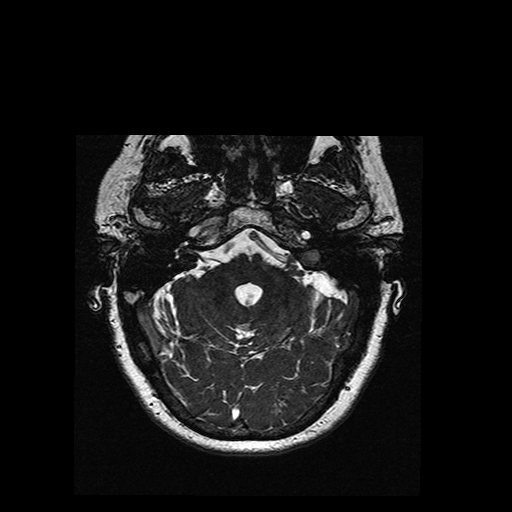
Routine MRI of the internal auditory meatuses and cerebellopontine angles, axial plane, 1.5 T, female patient. The patient's left is on the viewer's right.
High-resolution T2-weighted (FIESTA) image, slice 61/144 from the bottom; slice spacing 0.4 mm.
FINDINGS:
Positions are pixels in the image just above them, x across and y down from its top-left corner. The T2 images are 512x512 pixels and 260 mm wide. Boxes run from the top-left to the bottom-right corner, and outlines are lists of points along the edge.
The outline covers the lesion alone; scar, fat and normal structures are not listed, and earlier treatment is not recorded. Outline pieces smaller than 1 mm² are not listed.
Vestibular schwannoma on the left, box [288, 255, 295, 262]. It measures 4.3 x 4.2 mm on this slice (longest diameter and the width at right angles to it).
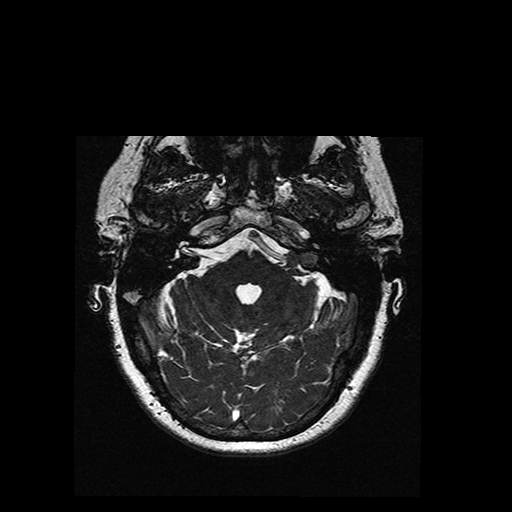
1.2 mm higher: slice 64/144.
Tumor: box [287, 252, 301, 266]. It measures 9 x 8.3 mm on this slice (longest diameter and the width at right angles to it). Compared with the bright fluid it appears gray.
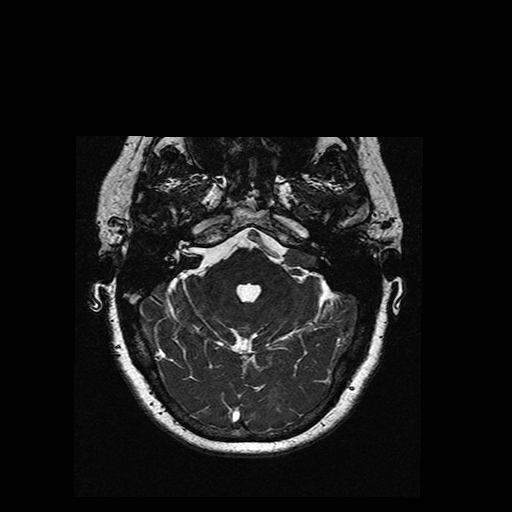
1.2 mm higher: slice 67/144.
Tumor: box [285, 249, 304, 266]. It measures 11 x 11 mm on this slice (longest diameter and the width at right angles to it). Its signal is lower than that of CSF on this sequence.
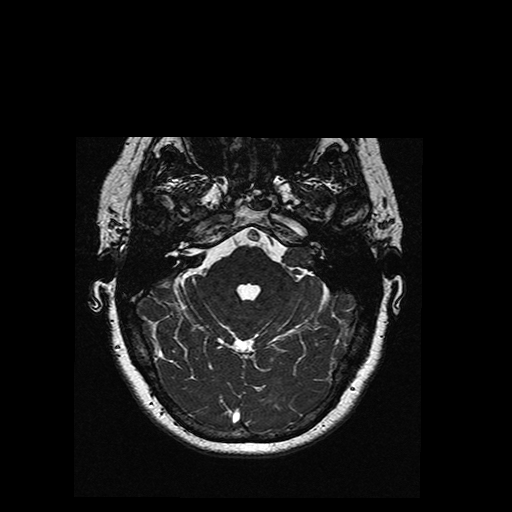
1.2 mm higher: slice 70/144.
Tumor: box [283, 247, 313, 266]. It measures 16 x 9.6 mm on this slice (longest diameter and the width at right angles to it). It is darker than the cerebrospinal fluid.
Summary:
These levels pass through the lower part of the tumor, which is 9.6 mm tall in all.